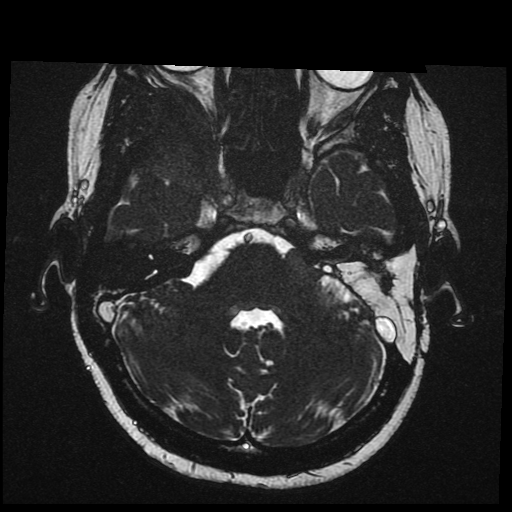
Axial MRI of the internal auditory canals at 1.5 T in a female patient, from routine clinical care. The patient's right is on the left of the image.
High-resolution T2-weighted (FIESTA) image, slice 38/64 from the bottom; slice spacing 0.5 mm.
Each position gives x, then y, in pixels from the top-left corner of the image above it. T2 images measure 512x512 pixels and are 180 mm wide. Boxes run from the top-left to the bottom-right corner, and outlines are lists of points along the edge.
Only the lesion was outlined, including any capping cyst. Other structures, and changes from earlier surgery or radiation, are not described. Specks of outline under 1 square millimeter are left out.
Acoustic neuroma (vestibular schwannoma) on the left, outline (x=290, y=250), (x=289, y=253), (x=286, y=255), (x=286, y=264), (x=291, y=274), (x=294, y=277), (x=305, y=280), (x=305, y=281), (x=319, y=282), (x=319, y=280), (x=322, y=278), (x=322, y=272), (x=316, y=272), (x=312, y=270), (x=304, y=262), (x=299, y=252), (x=299, y=249). On this slice it is 15 mm along its longest axis and 8.5 mm across. Compared with the bright fluid it appears gray.
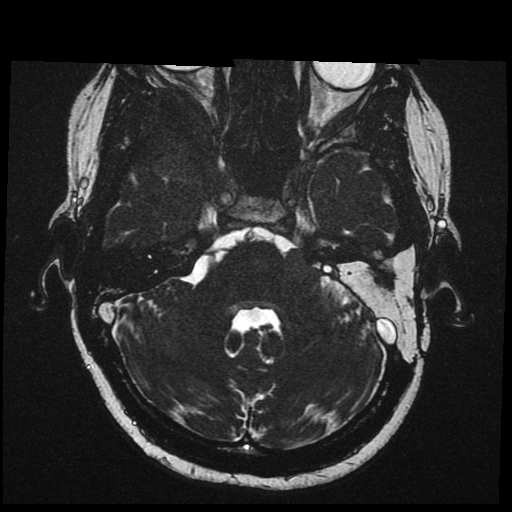
Slice 40 of 64.
Tumor: box x1=286, y1=249, x2=321, y2=280. On this slice it is 15 mm along its longest axis and 8.1 mm across.
These levels pass through the middle part of the tumor, which is 18 mm tall in all.